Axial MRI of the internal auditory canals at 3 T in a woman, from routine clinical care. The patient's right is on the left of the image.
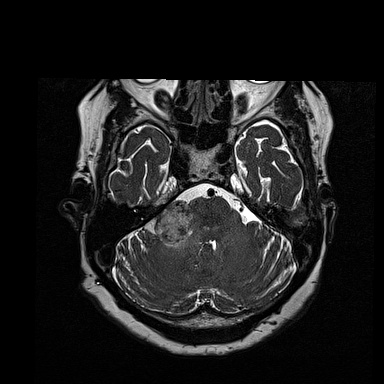
Slice 34 of 60, T2-weighted 3D SPACE (0.5 mm spacing, numbered from below).
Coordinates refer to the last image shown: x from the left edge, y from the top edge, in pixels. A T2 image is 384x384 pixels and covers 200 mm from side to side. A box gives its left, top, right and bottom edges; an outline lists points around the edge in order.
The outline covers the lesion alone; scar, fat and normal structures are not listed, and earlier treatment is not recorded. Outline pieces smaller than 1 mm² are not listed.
Right vestibular schwannoma: box {"x1": 155, "y1": 200, "x2": 195, "y2": 247}. It measures 26 x 20 mm on this slice (longest diameter and the width at right angles to it). Compared with the bright fluid it appears gray.
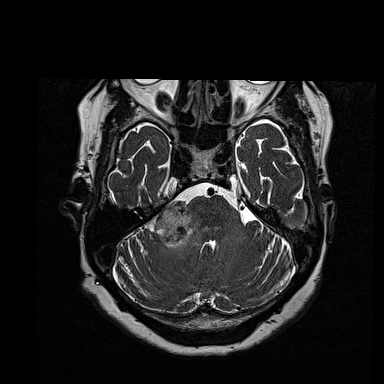
1 mm higher: slice 36/60.
The tumor on this image: box {"x1": 156, "y1": 201, "x2": 194, "y2": 248}. It measures 26 x 20 mm on this slice (longest diameter and the width at right angles to it). Compared with the bright fluid it appears gray.
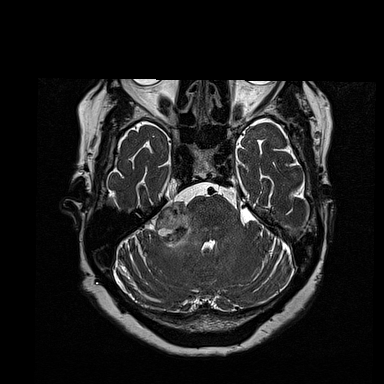
1 mm higher: slice 38/60.
The tumor on this image: box {"x1": 156, "y1": 201, "x2": 193, "y2": 248}. It measures 25 x 19 mm on this slice (longest diameter and the width at right angles to it).
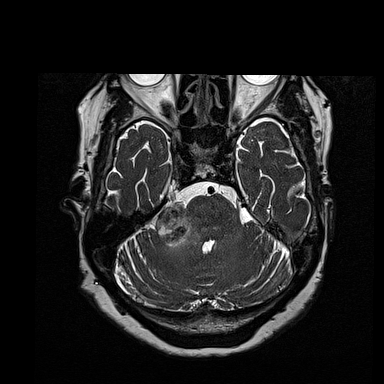
1 mm higher: slice 40/60.
The tumor on this image: box {"x1": 156, "y1": 202, "x2": 192, "y2": 246}. It measures 24 x 18 mm on this slice (longest diameter and the width at right angles to it).
These levels pass through the upper part of a right vestibular schwannoma that spans 22 mm from bottom to top.